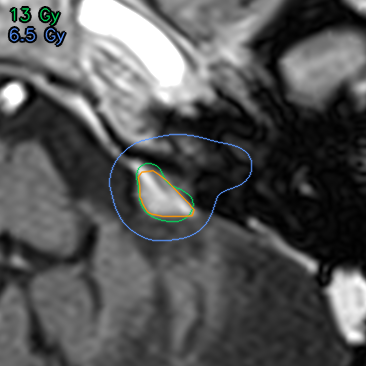
Gamma Knife treatment plan for a 51-year-old woman, shown on enlarged axial MRI (50 mm across). The patient's right is on the left of the image.
T1-weighted with contrast, lower part of the target.
Findings:
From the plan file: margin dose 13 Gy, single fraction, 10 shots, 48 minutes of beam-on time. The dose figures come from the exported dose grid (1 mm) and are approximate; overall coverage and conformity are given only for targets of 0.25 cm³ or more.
The orange line is the outline of the target, a left vestibular schwannoma (acoustic neuroma). The green line is the prescription isodose, 13 Gy, and the blue line is half of it, 6.5 Gy. Here practically all of the target lies within the prescription isodose.
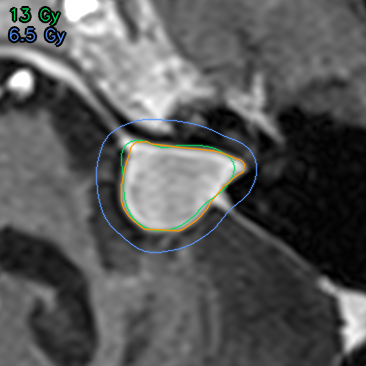
T1-weighted with contrast, largest cross-section of the target.
On this slice about 94% of the target is inside the prescription isodose.
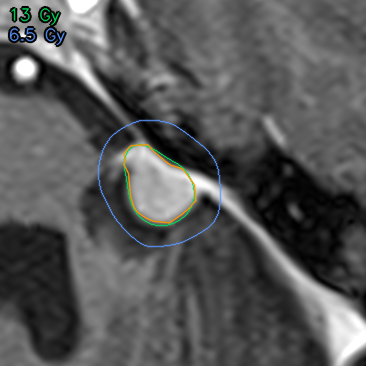
T1-weighted with contrast, upper part of the target.
Here practically all of the target lies within the prescription isodose.
IMPRESSION:
The 13 Gy line is the 52% isodose (maximum about 25 Gy). It encloses 1.2 cm³ and covers about 96% of the 1.2 cm³ target, with selectivity near 0.90, a Paddick index near 0.87 and a gradient index near 2.7.